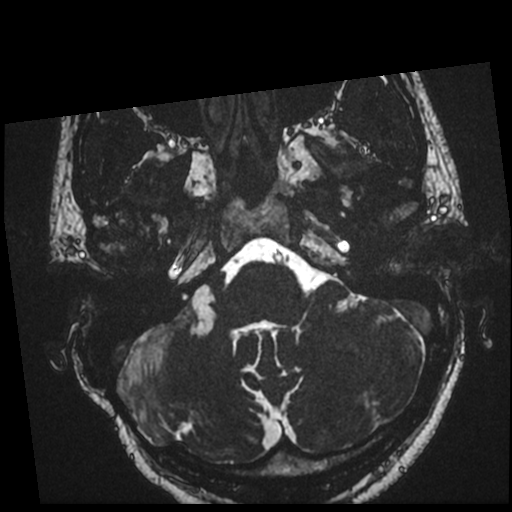
Axial MRI of the internal auditory canals at 1.5 T in a man, from routine clinical care. The patient's right is on the left of the image.
Slice 30 of 84, high-resolution T2-weighted (FIESTA) (0.4 mm spacing, numbered from below).
FINDINGS:
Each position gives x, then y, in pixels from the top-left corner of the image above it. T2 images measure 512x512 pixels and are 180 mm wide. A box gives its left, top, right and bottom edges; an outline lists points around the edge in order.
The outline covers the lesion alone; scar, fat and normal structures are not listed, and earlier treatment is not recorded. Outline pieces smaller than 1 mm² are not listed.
There is a right-sided vestibular schwannoma (acoustic neuroma), outline (224 271), (215 273), (206 283), (198 286), (194 291), (191 304), (197 314), (197 322), (188 328), (191 335), (201 337), (210 334), (212 331), (212 318), (215 312), (210 308), (209 303), (211 301), (217 301), (225 290). Longest in-plane diameter 25 mm, perpendicular width 12 mm.
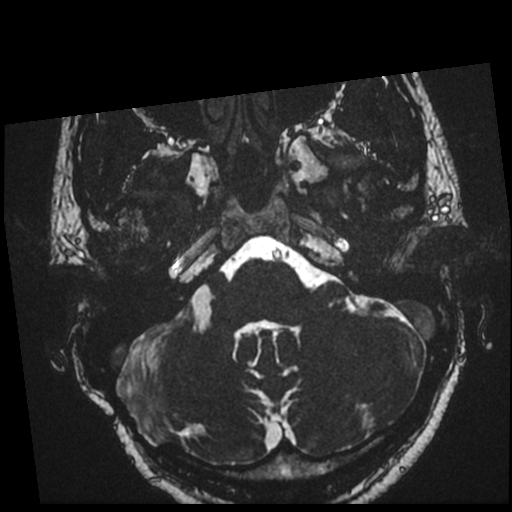
Slice 33 of 84, 1.2 mm higher.
The tumor on this image: outline (222 271), (214 271), (211 273), (192 297), (192 307), (197 319), (194 328), (194 332), (196 334), (202 334), (204 331), (213 327), (210 323), (210 316), (212 313), (211 302), (217 297), (222 297), (228 287), (228 280). Longest in-plane diameter 24 mm, perpendicular width 11 mm.
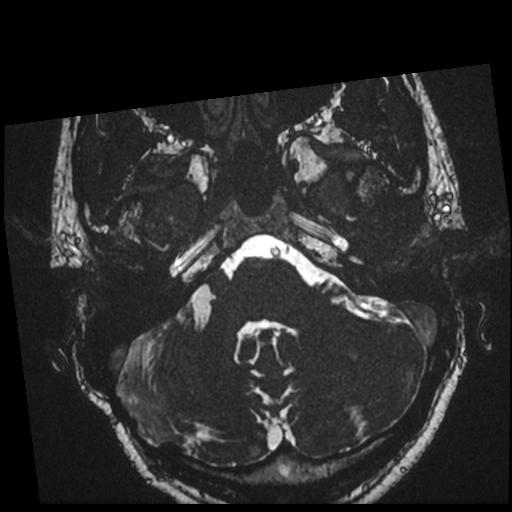
Slice 36 of 84, 1.2 mm higher.
The tumor on this image: outline (222 269), (216 269), (213 273), (210 273), (205 278), (201 288), (192 295), (191 302), (196 316), (195 331), (202 332), (205 329), (206 323), (212 316), (213 306), (211 301), (217 299), (230 286), (231 280). Longest in-plane diameter 24 mm, perpendicular width 11 mm.
IMPRESSION:
These levels pass through the middle part of the tumor, which is 15 mm tall in all.